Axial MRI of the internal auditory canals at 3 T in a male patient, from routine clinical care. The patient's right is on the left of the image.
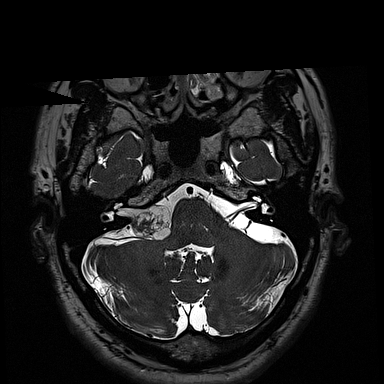
Heavily T2-weighted, slice 28 of 60 (counted upward, 0.5 mm apart).
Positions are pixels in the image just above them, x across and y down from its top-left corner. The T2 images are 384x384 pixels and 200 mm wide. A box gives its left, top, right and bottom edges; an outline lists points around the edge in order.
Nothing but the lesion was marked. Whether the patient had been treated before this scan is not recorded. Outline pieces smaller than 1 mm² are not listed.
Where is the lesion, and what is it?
There is a right-sided vestibular schwannoma, outline [171,233], [172,213], [167,206], [157,204], [141,209], [117,209], [117,215], [132,219], [133,232], [139,238], [164,240], [164,238], [167,238]. It measures 31 x 21 mm on this slice (longest diameter and the width at right angles to it). Compared with the bright fluid it appears gray.
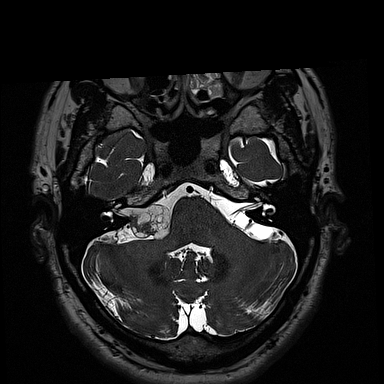
Slice 30 of 60.
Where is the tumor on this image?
Schwannoma, outline [119,211], [119,215], [130,217], [131,230], [138,239], [154,238], [161,240], [165,239], [170,234], [170,210], [166,206], [149,205], [145,208], [124,208]. It measures 29 x 22 mm on this slice (longest diameter and the width at right angles to it).
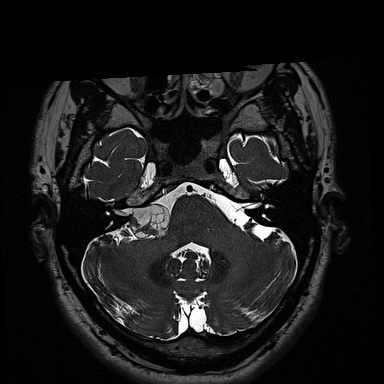
Slice 32 of 60.
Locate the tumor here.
Schwannoma, outline [167,207], [162,204], [153,203], [144,207], [128,207], [121,210], [120,213], [126,214], [129,217], [129,225], [138,239], [142,241], [152,241], [155,239], [161,239], [168,234], [171,215]. It measures 28 x 22 mm on this slice (longest diameter and the width at right angles to it). It is darker than the cerebrospinal fluid.
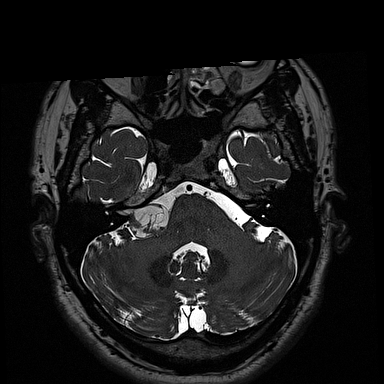
Slice 34 of 60.
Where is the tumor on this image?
Schwannoma, outline [164,205], [149,203], [137,209], [123,209], [122,213], [128,214], [130,228], [136,237], [139,239], [150,239], [165,232], [169,226], [170,214]. It measures 26 x 20 mm on this slice (longest diameter and the width at right angles to it). It is darker than the cerebrospinal fluid.
These levels pass through the middle part of a right vestibular schwannoma that spans 20 mm from bottom to top.